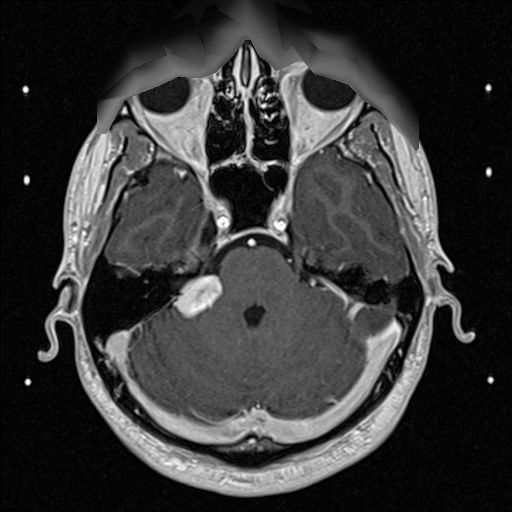
MRI through the posterior fossa, axial plane, 1.5 T. 32-year-old man; planning study for stereotactic radiosurgery. Anterior is up and the patient's left is on the viewer's right.
Contrast-enhanced T1-weighted 3D gradient-echo image, slice 40/120 from the bottom; slice spacing 1.5 mm.
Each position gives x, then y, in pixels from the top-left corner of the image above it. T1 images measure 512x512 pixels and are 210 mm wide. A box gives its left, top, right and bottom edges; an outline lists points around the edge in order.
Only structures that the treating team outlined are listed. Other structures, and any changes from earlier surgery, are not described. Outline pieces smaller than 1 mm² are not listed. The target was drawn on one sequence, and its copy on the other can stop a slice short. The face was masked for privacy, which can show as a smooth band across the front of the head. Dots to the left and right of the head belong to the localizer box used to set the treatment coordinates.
Right vestibular schwannoma (acoustic neuroma): outline [177, 308], [178, 301], [182, 294], [182, 290], [188, 283], [202, 276], [208, 275], [219, 277], [222, 287], [222, 294], [213, 304], [192, 317], [186, 317]. On this slice it is 21 mm along its longest axis and 13 mm across. It enhances strongly and fairly evenly.
This level passes through the upper part of a right vestibular schwannoma (acoustic neuroma) that spans 16 mm from bottom to top.